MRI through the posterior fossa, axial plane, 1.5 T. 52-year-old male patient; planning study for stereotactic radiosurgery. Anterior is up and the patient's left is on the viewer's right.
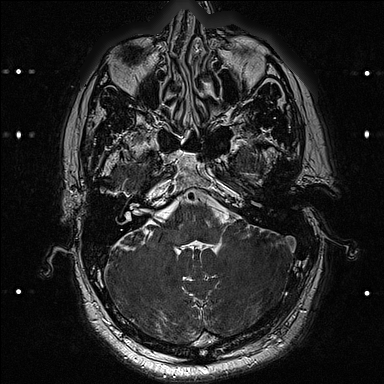
Thin-slice T2-weighted TSE, slice 14 of 40 (counted upward, 1.5 mm apart).
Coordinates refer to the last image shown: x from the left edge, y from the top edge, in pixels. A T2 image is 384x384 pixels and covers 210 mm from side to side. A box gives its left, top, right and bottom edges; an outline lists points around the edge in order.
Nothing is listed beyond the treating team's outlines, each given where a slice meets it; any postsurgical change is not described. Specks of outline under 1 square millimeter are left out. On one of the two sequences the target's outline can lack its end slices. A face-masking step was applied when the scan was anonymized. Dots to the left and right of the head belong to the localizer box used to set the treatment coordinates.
Acoustic neuroma (vestibular schwannoma) on the left, box (x1=223 y1=210 x2=238 y2=222). Longest in-plane diameter 8.4 mm, perpendicular width 6.6 mm.
The left cochlea: box (x1=251 y1=201 x2=261 y2=207).
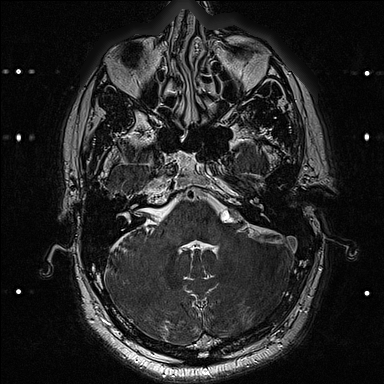
Slice 15 of 40, thin-slice T2-weighted TSE.
The tumor on this image: box (x1=221 y1=207 x2=242 y2=224). Longest in-plane diameter 12 mm, perpendicular width 8.8 mm.
The left cochlea: 2 parts, box (x1=250 y1=200 x2=253 y2=204); box (x1=254 y1=199 x2=256 y2=202).
These levels pass through the lower part of the tumor, which is 14 mm tall in all.
At their closest over all slices, the outlines of the tumor and the cochlea are 3.3 mm apart.